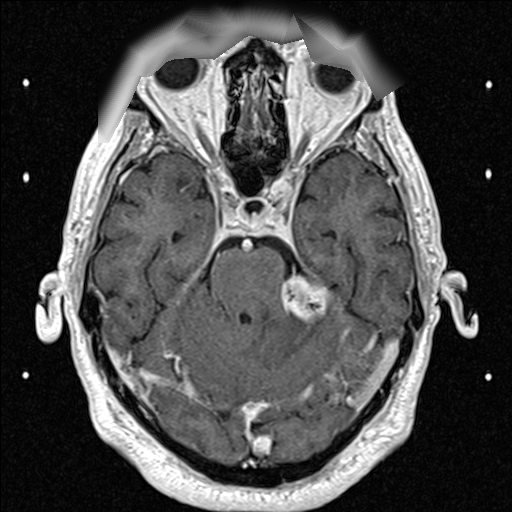
Axial MRI of the head at 1.5 T in a 84-year-old male patient, acquired for Gamma Knife radiosurgery planning. The patient's right is on the left of the image.
Contrast-enhanced T1-weighted image, slice 43/120 from the bottom; slice spacing 1.5 mm.
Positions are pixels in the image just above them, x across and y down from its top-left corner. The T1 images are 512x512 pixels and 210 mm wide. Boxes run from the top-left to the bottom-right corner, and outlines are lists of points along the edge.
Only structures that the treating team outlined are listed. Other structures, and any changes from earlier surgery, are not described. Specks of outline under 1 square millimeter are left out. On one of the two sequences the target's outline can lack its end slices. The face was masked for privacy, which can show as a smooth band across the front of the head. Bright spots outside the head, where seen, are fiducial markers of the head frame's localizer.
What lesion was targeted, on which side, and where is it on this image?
Vestibular schwannoma on the left, box {"left": 281, "top": 276, "right": 329, "bottom": 321}. On this slice it is 21 mm along its longest axis and 16 mm across. Enhancement is heterogeneous, with some poorly enhancing parts.
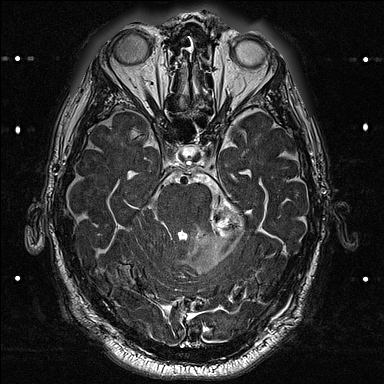
High-resolution T2-weighted image at about the same level (slice 29 of 40).
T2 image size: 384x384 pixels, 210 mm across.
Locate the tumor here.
Tumor: box {"left": 211, "top": 204, "right": 244, "bottom": 236}. On this slice it is 19 mm along its longest axis and 14 mm across.
This level passes through the upper part of the tumor, which is 30 mm tall in all.